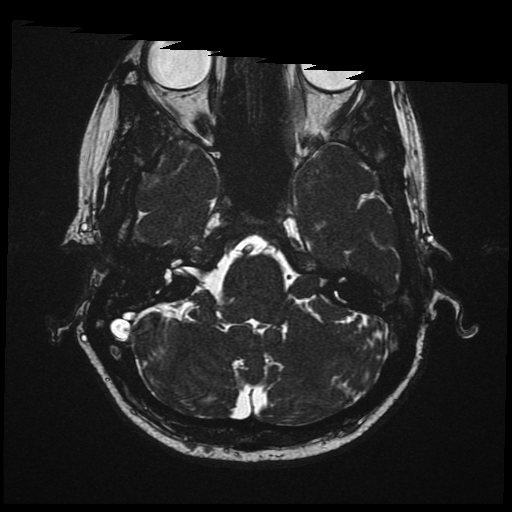
Axial 1.5 T MRI through the temporal bones and posterior fossa of a female patient; standard radiological display.
High-resolution T2-weighted (FIESTA), slice 36 of 64 (counted upward, 0.5 mm apart).
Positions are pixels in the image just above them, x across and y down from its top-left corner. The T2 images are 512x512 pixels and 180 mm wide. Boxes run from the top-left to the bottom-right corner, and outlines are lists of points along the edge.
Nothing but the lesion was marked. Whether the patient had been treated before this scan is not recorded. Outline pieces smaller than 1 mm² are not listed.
On the patient's left side there is a vestibular schwannoma (acoustic neuroma): outline (317,275), (304,275), (304,276), (298,277), (291,285), (291,290), (290,290), (291,294), (297,299), (306,299), (308,297), (314,296), (318,292), (318,289), (320,288), (320,285), (321,285), (321,281). On this slice it is 12 mm along its longest axis and 8.3 mm across. Its signal is lower than that of CSF on this sequence.
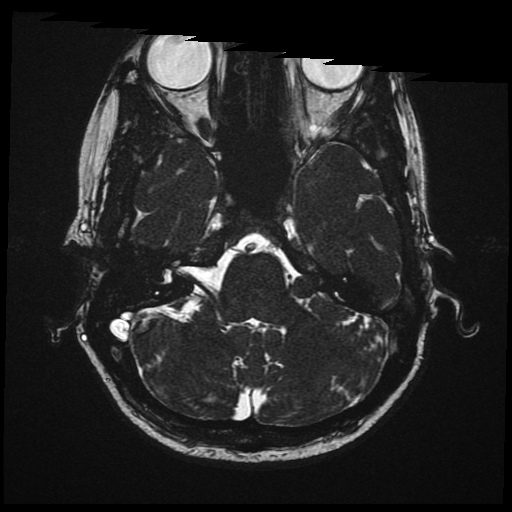
1 mm higher: slice 38/64.
Tumor: outline (319,278), (309,277), (309,276), (297,277), (297,279), (294,281), (293,286), (292,286), (293,295), (298,298), (311,297), (318,290), (318,288), (320,286). On this slice it is 11 mm along its longest axis and 8.5 mm across.
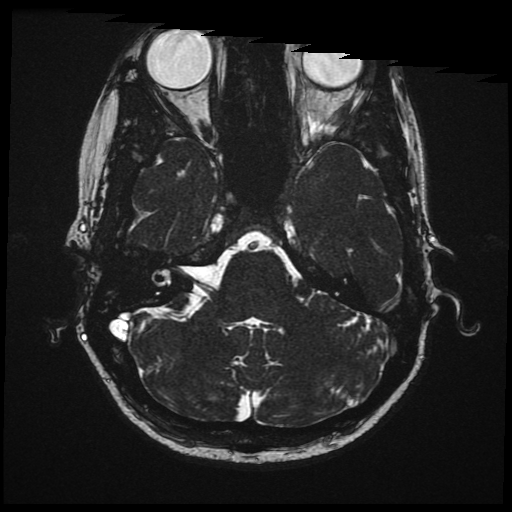
1 mm higher: slice 40/64.
Tumor: outline (299,280), (298,284), (294,287), (294,293), (303,297), (304,299), (309,299), (312,294), (312,291), (313,291), (312,284), (309,282), (304,282), (304,281). On this slice it is 7.5 mm along its longest axis and 7 mm across. Compared with the bright fluid it appears gray.
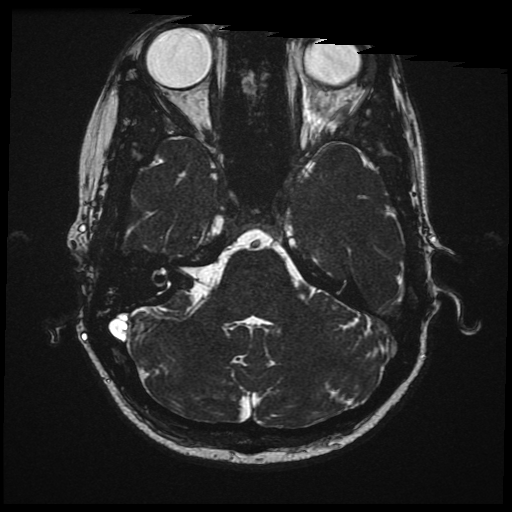
1 mm higher: slice 42/64.
Tumor: box (x1=300 y1=284 x2=309 y2=293). On this slice it is 4.2 mm along its longest axis and 3.2 mm across. The tumor's outline ends on this slice.
These levels pass through the upper part of the tumor, which is 6.5 mm tall in all.